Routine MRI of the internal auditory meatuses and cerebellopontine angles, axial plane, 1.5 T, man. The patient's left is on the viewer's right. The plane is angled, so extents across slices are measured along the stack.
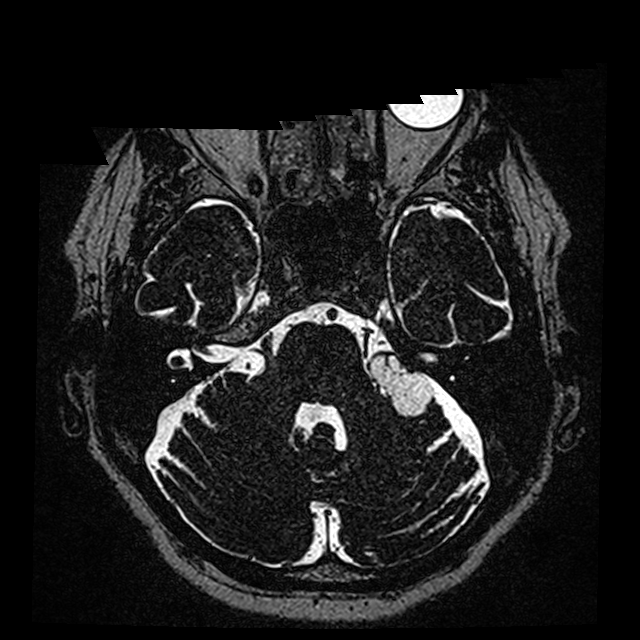
High-resolution T2-weighted (SPACE) image, slice 44/72 from the bottom; slice spacing 0.6 mm.
FINDINGS:
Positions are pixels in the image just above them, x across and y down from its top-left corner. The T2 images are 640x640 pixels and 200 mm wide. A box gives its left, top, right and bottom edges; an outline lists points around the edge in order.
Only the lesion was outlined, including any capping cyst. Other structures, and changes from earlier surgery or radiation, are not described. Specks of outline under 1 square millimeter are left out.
Left vestibular schwannoma: outline (367,361), (367,371), (371,378), (384,390), (398,415), (411,419), (423,413), (430,406), (433,399), (432,387), (421,375), (408,371), (397,355), (392,352), (379,352). Longest in-plane diameter 24 mm, perpendicular width 15 mm.
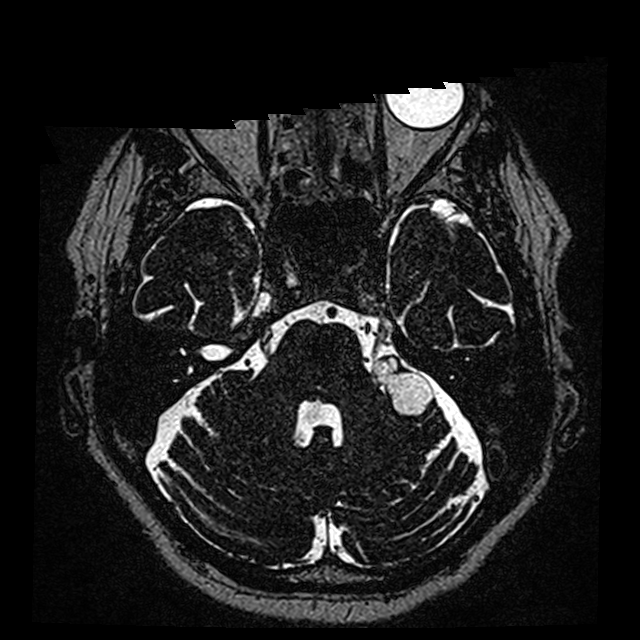
Slice 46 of 72.
The tumor on this image: outline (380,357), (374,365), (374,376), (384,386), (391,410), (400,418), (415,418), (422,414), (433,398), (431,385), (419,373), (401,364), (396,356). Longest in-plane diameter 22 mm, perpendicular width 15 mm.
Summary:
These levels pass through the upper part of the tumor, which is 20 mm tall in all.